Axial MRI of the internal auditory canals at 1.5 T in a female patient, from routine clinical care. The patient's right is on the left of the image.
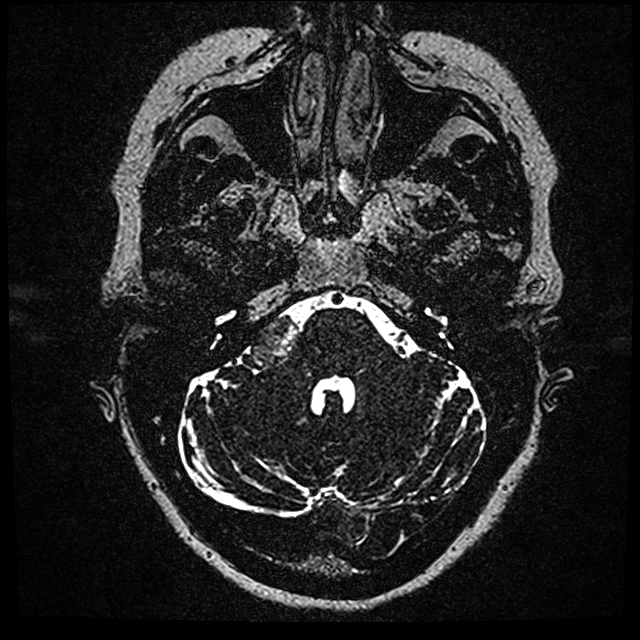
T2-weighted 3D SPACE image, slice 31/72 from the bottom; slice spacing 0.6 mm.
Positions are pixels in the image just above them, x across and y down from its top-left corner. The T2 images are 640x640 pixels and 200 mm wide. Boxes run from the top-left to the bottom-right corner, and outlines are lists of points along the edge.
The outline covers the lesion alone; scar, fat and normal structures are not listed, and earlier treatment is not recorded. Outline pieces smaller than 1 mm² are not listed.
There is a right-sided vestibular schwannoma (acoustic neuroma), box x1=251, y1=317, x2=302, y2=371. On this slice it is 19 mm along its longest axis and 14 mm across. Its signal is lower than that of CSF on this sequence.
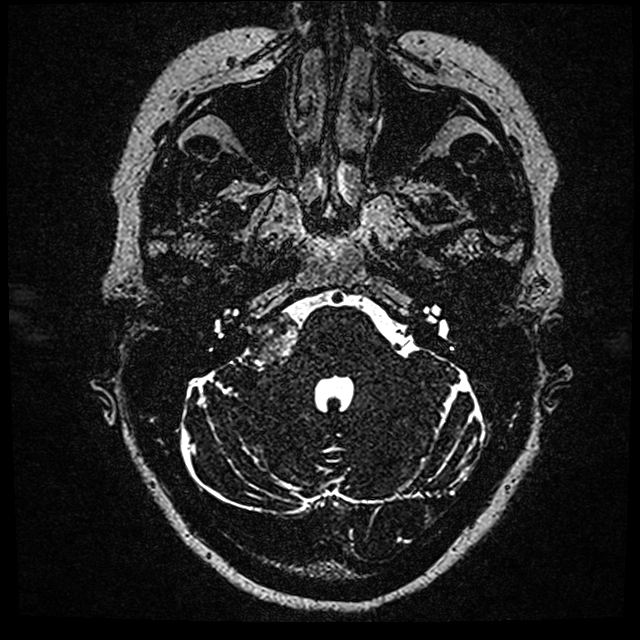
Slice 33 of 72, 1.2 mm higher.
The tumor on this image: box x1=250, y1=313, x2=299, y2=370. On this slice it is 19 mm along its longest axis and 15 mm across.
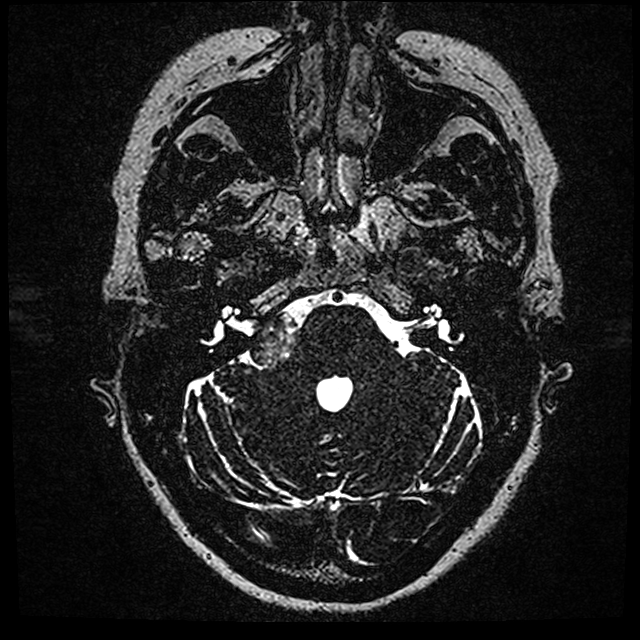
Slice 35 of 72, 1.2 mm higher.
The tumor on this image: box x1=249, y1=313, x2=302, y2=370. On this slice it is 19 mm along its longest axis and 14 mm across.
Right vestibular schwannoma (acoustic neuroma), 19 x 15 mm at its widest on T2, 15 mm craniocaudally; volume 1.9 cm³.